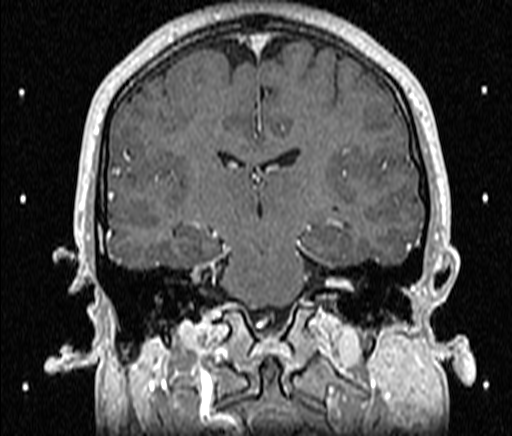
Stereotactic planning MRI (1.5 T), 44-year-old man, reformatted in the coronal plane from axial slices. Superior is up; the patient's left is on the viewer's right.
Coronal view, contrast-enhanced T1-weighted.
Findings:
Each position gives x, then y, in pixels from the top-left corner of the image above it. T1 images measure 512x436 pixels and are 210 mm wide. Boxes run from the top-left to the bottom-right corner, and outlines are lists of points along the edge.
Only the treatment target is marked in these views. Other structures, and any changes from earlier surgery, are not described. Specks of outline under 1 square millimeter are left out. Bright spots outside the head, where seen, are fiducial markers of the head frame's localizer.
On the patient's left side there is a vestibular schwannoma (acoustic neuroma): box x1=326, y1=277, x2=353, y2=291. It measures 11 mm from side to side and 5.7 mm from top to bottom in this plane. It is bright after contrast.
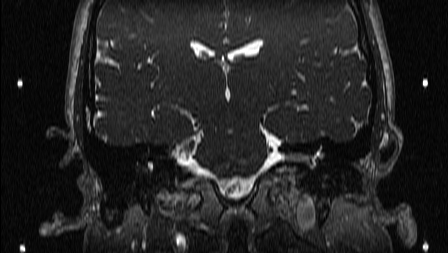
The same plane, heavily T2-weighted 3D CISS.
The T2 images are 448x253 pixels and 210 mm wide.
Tumor: box x1=286, y1=152, x2=309, y2=164. It measures 11 mm from side to side and 5.6 mm from top to bottom in this plane. Its signal is lower than that of CSF on this sequence.
IMPRESSION:
From the outlines on all axial T1 slices, the tumor spans 11 mm from side to side, 5.2 mm from front to back and 6 mm from bottom to top; its volume is 0.14 cm³.